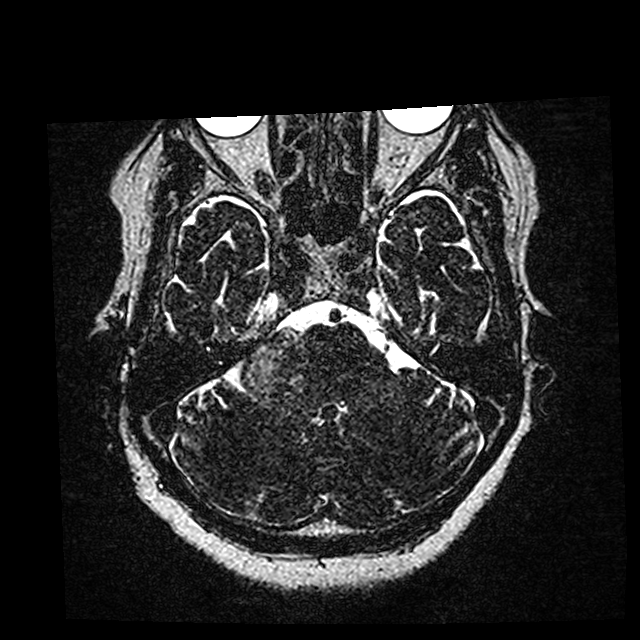
Routine clinical MRI of the inner ear region (axial, 1.5 T), female patient; right side of the patient on the left.
High-resolution T2-weighted (SPACE) image, slice 48/72 from the bottom; slice spacing 0.6 mm.
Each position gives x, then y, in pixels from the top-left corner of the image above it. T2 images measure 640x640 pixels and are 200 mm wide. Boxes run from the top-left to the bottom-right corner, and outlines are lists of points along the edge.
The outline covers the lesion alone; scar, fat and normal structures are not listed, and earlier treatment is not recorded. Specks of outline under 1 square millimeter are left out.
There is a right-sided vestibular schwannoma, outline (294, 328), (283, 328), (258, 341), (248, 353), (242, 380), (245, 389), (255, 399), (274, 403), (292, 400), (300, 396), (313, 379), (313, 354), (301, 333). On this slice it is 25 mm along its longest axis and 22 mm across. Compared with the bright fluid it appears gray.
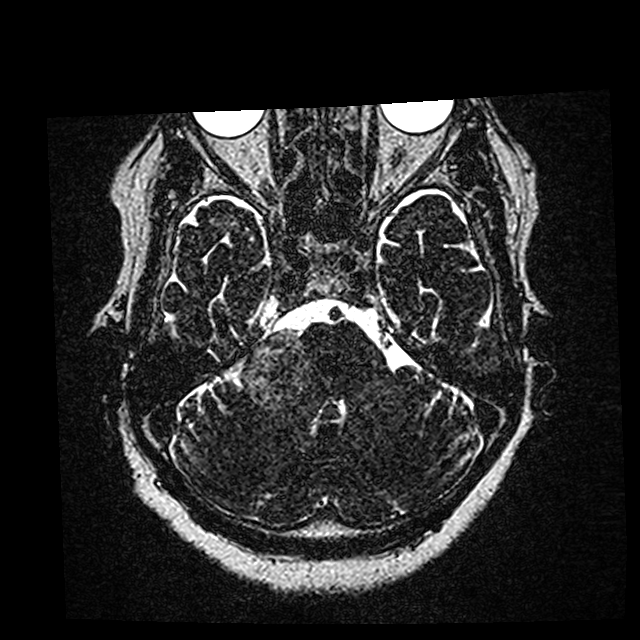
Slice 50 of 72, 1.2 mm higher.
The tumor on this image: outline (295, 329), (284, 328), (265, 336), (244, 361), (244, 388), (249, 399), (259, 407), (278, 409), (302, 400), (311, 389), (313, 365). On this slice it is 27 mm along its longest axis and 23 mm across. Its signal is lower than that of CSF on this sequence.
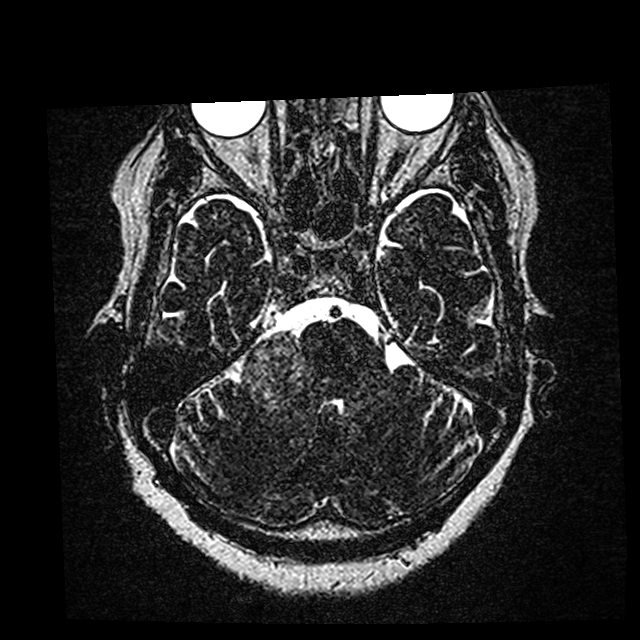
Slice 52 of 72, 1.2 mm higher.
The tumor on this image: outline (285, 331), (276, 332), (257, 343), (245, 358), (240, 375), (246, 399), (263, 413), (279, 414), (291, 410), (312, 387), (313, 368), (291, 334). On this slice it is 26 mm along its longest axis and 23 mm across.
Right vestibular schwannoma, 27 x 23 mm at its widest on T2, 20 mm craniocaudally; volume 5.7 cm³.